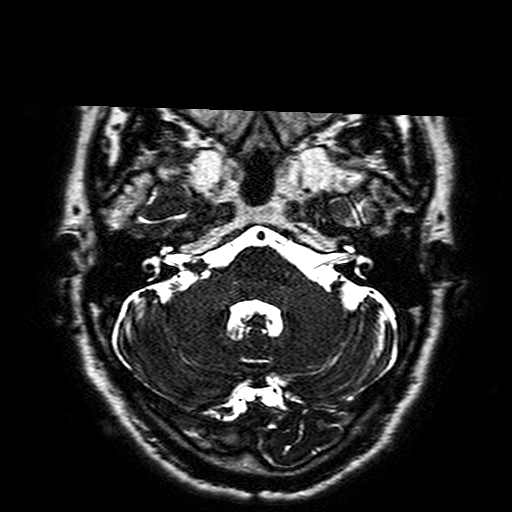
Routine MRI of the internal auditory meatuses and cerebellopontine angles, axial plane, 1.5 T, man. The patient's left is on the viewer's right.
Slice 36 of 60, heavily T2-weighted (0.6 mm spacing, numbered from below).
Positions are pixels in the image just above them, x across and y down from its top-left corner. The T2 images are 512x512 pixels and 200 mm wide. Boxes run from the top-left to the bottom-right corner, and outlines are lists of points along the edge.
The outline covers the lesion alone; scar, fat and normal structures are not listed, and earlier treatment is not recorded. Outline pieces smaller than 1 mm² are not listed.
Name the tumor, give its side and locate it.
There is a right-sided vestibular schwannoma (acoustic neuroma), outline (x=208, y=268), (x=208, y=264), (x=206, y=264), (x=203, y=259), (x=199, y=259), (x=197, y=263), (x=190, y=263), (x=190, y=262), (x=183, y=263), (x=183, y=266), (x=188, y=268), (x=193, y=273), (x=198, y=273), (x=199, y=275). Longest in-plane diameter 9.9 mm, perpendicular width 6.4 mm. Its signal is lower than that of CSF on this sequence.
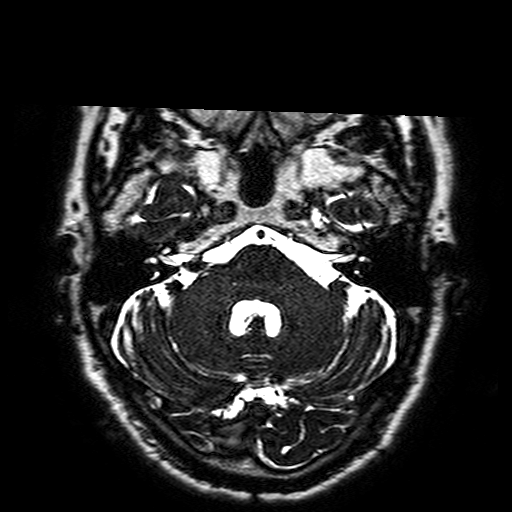
Slice 38 of 60, 1.2 mm higher.
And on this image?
The tumor on this image: outline (x=207, y=262), (x=203, y=262), (x=202, y=261), (x=202, y=255), (x=199, y=255), (x=199, y=256), (x=194, y=256), (x=188, y=262), (x=182, y=262), (x=182, y=266), (x=187, y=268), (x=189, y=271), (x=199, y=272), (x=200, y=270), (x=203, y=270), (x=207, y=266). Longest in-plane diameter 9.8 mm, perpendicular width 7 mm. Its signal is lower than that of CSF on this sequence.
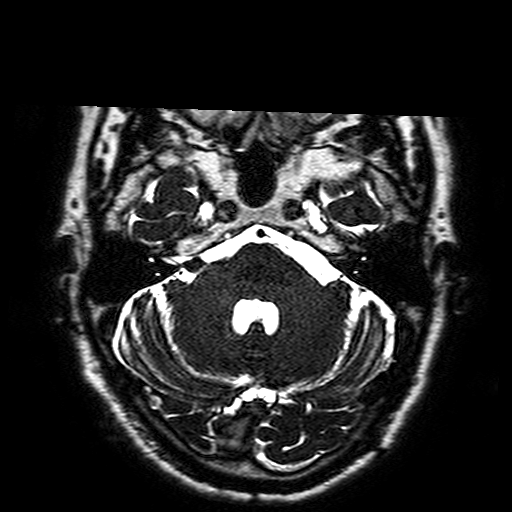
Slice 40 of 60, 1.2 mm higher.
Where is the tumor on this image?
The tumor on this image: outline (x=205, y=261), (x=202, y=260), (x=199, y=256), (x=196, y=256), (x=189, y=261), (x=183, y=262), (x=183, y=266), (x=190, y=272), (x=197, y=272), (x=197, y=271), (x=199, y=271), (x=199, y=269), (x=203, y=265), (x=206, y=265). Longest in-plane diameter 9 mm, perpendicular width 6.6 mm.
These levels pass through the middle part of the tumor, which is 7.8 mm tall in all.